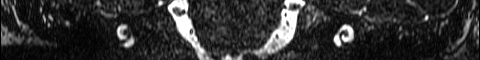
Routine MRI of the internal auditory meatuses and cerebellopontine angles, coronal plane, 3 T, female patient. The patient's left is on the viewer's right.
High-resolution T2-weighted (DRIVE), slice 13 of 50 (counted from the front, 0.4 mm apart).
Findings:
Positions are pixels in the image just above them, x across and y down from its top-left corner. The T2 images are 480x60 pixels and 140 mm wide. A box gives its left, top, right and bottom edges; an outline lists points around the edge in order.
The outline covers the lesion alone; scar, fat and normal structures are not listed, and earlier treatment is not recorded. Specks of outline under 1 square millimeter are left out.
Right vestibular schwannoma (acoustic neuroma): box (x1=125 y1=31 x2=134 y2=35). It measures 2.6 x 1.3 mm on this slice (longest diameter and the width at right angles to it). This is the most anterior slice with a tumor outline.
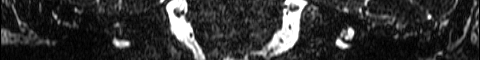
Slice 16 of 50.
Tumor: box (x1=123 y1=30 x2=142 y2=37). It measures 5.5 x 2.2 mm on this slice (longest diameter and the width at right angles to it).
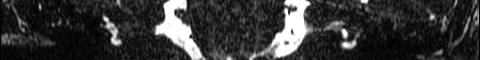
Slice 19 of 50.
Tumor: outline (119,21), (120,27), (122,29), (122,35), (124,37), (146,36), (146,35), (151,34), (153,32), (153,29), (148,27), (148,25), (142,25), (139,22). It measures 10 x 5.5 mm on this slice (longest diameter and the width at right angles to it).
Summary:
These levels pass through the front part of the tumor, which measures 8 mm from front to back in all.